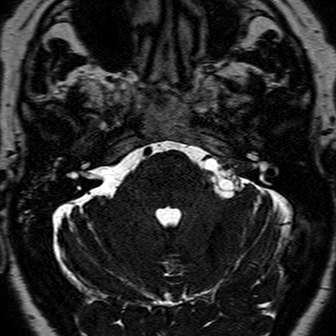
Routine MRI of the internal auditory meatuses and cerebellopontine angles, axial plane, 1.5 T, female patient. The patient's left is on the viewer's right.
Slice 18 of 40, heavily T2-weighted (0.7 mm spacing, numbered from below).
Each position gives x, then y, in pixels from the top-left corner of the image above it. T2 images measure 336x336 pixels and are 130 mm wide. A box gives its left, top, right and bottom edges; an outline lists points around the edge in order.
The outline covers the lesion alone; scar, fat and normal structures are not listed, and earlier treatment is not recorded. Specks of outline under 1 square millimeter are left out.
On the patient's left side there is an acoustic neuroma (vestibular schwannoma): box {"left": 198, "top": 154, "right": 253, "bottom": 202}. Longest in-plane diameter 21 mm, perpendicular width 18 mm.
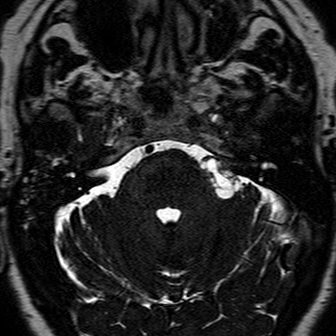
Slice 20 of 40.
Schwannoma, box {"left": 200, "top": 156, "right": 244, "bottom": 200}. Longest in-plane diameter 20 mm, perpendicular width 14 mm.
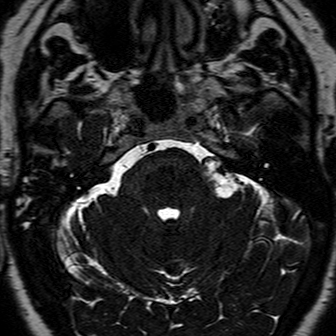
Slice 22 of 40.
Schwannoma, box {"left": 201, "top": 156, "right": 244, "bottom": 199}. Longest in-plane diameter 19 mm, perpendicular width 15 mm.
Largest axial size 21 x 18 mm, craniocaudal extent 20 mm, volume 2.5 cm³ (from the T2 outlines on all slices).